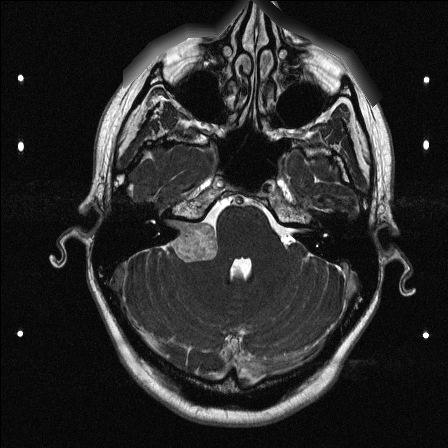
Axial MRI of the head at 1.5 T in a 45-year-old woman, acquired for Gamma Knife radiosurgery planning. The patient's right is on the left of the image.
CISS image, slice 30/80 from the bottom; slice spacing 1.5 mm.
Findings:
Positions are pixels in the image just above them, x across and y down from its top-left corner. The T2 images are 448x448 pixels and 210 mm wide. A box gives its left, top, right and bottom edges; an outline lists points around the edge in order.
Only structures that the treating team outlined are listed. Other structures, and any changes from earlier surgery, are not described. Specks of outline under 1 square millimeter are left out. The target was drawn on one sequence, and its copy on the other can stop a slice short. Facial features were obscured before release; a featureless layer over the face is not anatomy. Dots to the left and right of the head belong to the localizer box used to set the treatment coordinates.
Acoustic neuroma (vestibular schwannoma) on the right, outline (216 256), (209 260), (196 262), (186 261), (180 258), (174 249), (180 234), (179 231), (168 223), (169 220), (205 223), (213 227), (218 245). Longest in-plane diameter 28 mm, perpendicular width 21 mm. Its signal is lower than that of CSF on this sequence.
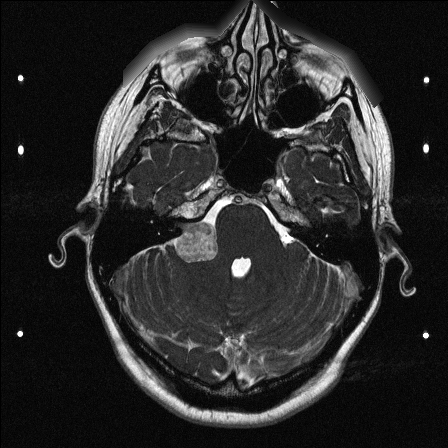
CISS, one slice higher (31/80).
Tumor: outline (215 229), (218 247), (217 255), (214 258), (207 261), (186 262), (178 255), (176 245), (179 237), (183 233), (181 223), (203 222), (212 225). Longest in-plane diameter 23 mm, perpendicular width 21 mm. It is darker than the cerebrospinal fluid.
Impression:
These levels pass through the middle part of the tumor, which is 20 mm tall in all.